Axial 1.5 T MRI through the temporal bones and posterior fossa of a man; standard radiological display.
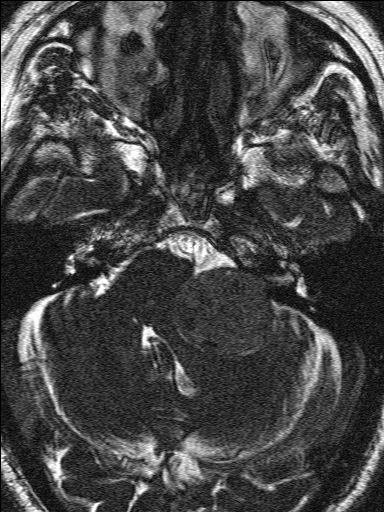
Slice 18 of 40, CISS (0.9 mm spacing, numbered from below).
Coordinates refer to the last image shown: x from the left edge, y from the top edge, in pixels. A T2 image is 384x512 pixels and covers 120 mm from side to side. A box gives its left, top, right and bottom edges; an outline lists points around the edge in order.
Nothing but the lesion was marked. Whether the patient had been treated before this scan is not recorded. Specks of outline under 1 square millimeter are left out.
Left vestibular schwannoma: outline [183,280], [171,302], [171,317], [180,336], [192,348], [217,357], [240,359], [263,347], [274,327], [273,284], [268,279], [218,267]. On this slice it is 34 mm along its longest axis and 30 mm across. Compared with the bright fluid it appears gray.
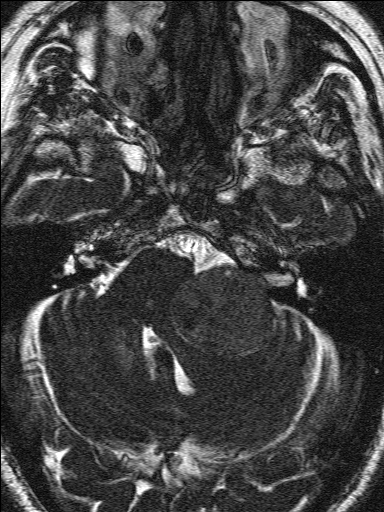
0.9 mm higher: slice 19/40.
Tumor: outline [187,277], [171,297], [172,323], [187,345], [206,354], [236,357], [272,336], [274,311], [269,287], [262,278], [228,266]. On this slice it is 34 mm along its longest axis and 29 mm across.
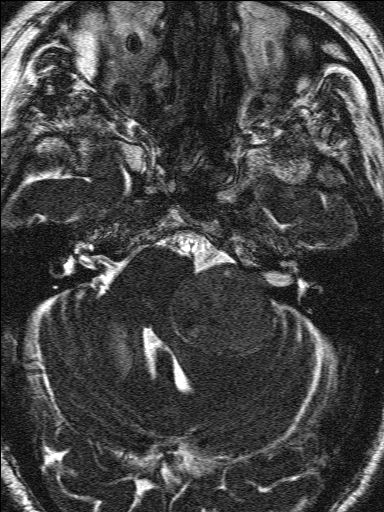
0.9 mm higher: slice 20/40.
Tumor: outline [186,276], [171,298], [171,323], [184,341], [213,354], [241,355], [270,338], [274,323], [270,287], [261,275], [248,273], [238,265], [222,265]. On this slice it is 34 mm along its longest axis and 29 mm across.
The tumor is at its widest on slice 19: 34 x 29 mm. Over all slices it is 34 mm tall, with a volume of 14.7 cm³.